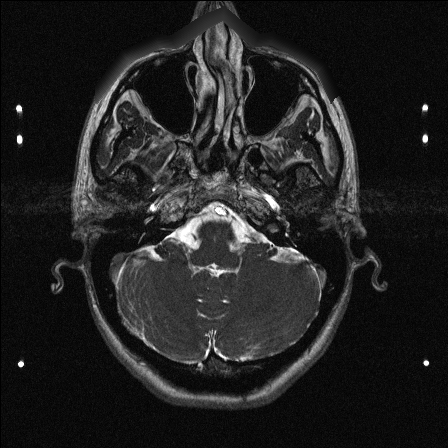
Stereotactic planning MRI (1.5 T), axial, 33-year-old female patient. Standard radiological display.
High-resolution T2-weighted (CISS), slice 16 of 80 (counted upward, 1.5 mm apart).
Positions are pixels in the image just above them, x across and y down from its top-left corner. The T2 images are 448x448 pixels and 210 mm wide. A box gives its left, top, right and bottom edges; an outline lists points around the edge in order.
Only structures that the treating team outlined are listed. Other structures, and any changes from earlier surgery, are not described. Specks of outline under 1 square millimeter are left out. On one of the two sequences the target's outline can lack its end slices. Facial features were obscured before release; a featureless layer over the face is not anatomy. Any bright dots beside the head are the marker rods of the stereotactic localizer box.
The left cochlea: box [277, 216, 283, 220].
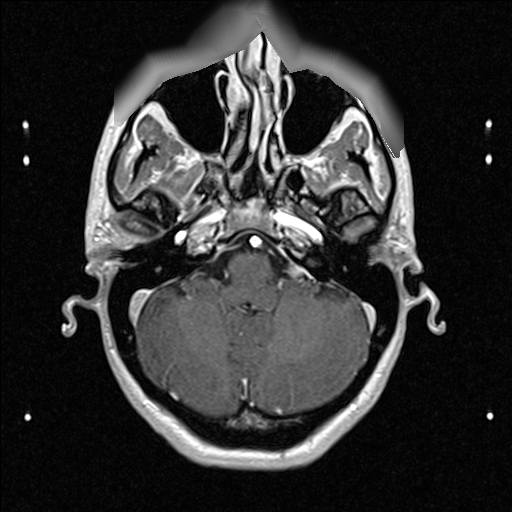
Contrast-enhanced T1-weighted 3D gradient-echo image at about the same level (slice 32 of 120).
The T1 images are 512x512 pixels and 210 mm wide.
Vestibular schwannoma (acoustic neuroma) on the left, box [288, 265, 301, 278]. Longest in-plane diameter 5.5 mm, perpendicular width 5.1 mm. It enhances and is brighter than brain. This slice clips the lower edge of the tumor.
The left cochlea: box [320, 248, 326, 252].
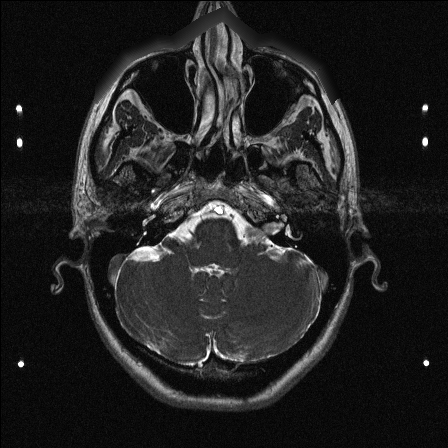
High-resolution T2-weighted (CISS), one slice higher (17/80).
Schwannoma, outline (277, 225), (277, 229), (274, 233), (266, 236), (270, 241), (269, 243), (267, 244), (252, 243), (248, 241), (246, 232), (246, 228), (248, 226), (252, 226), (260, 229), (266, 224), (273, 224). Longest in-plane diameter 15 mm, perpendicular width 12 mm. Its signal is lower than that of CSF on this sequence.
The left cochlea: 2 parts, box [281, 214, 287, 221]; box [276, 215, 279, 219].
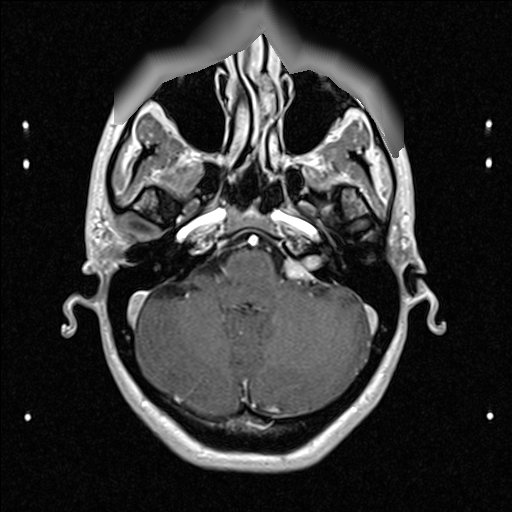
Contrast-enhanced T1-weighted 3D gradient-echo image at about the same level (slice 33 of 120).
Schwannoma, outline (321, 259), (320, 262), (317, 267), (313, 270), (308, 270), (313, 276), (312, 279), (309, 280), (291, 279), (287, 276), (284, 266), (285, 261), (287, 259), (291, 259), (300, 262), (307, 257), (313, 256), (318, 256). Longest in-plane diameter 16 mm, perpendicular width 12 mm. It enhances and is brighter than brain.
The left cochlea: 2 parts, box [325, 246, 331, 254]; box [319, 246, 323, 251].
These levels pass through the lower part of a left vestibular schwannoma (acoustic neuroma) that spans 15 mm from bottom to top.
The shortest distance from the tumor to the cochlea, over all slices, is 1.8 mm.